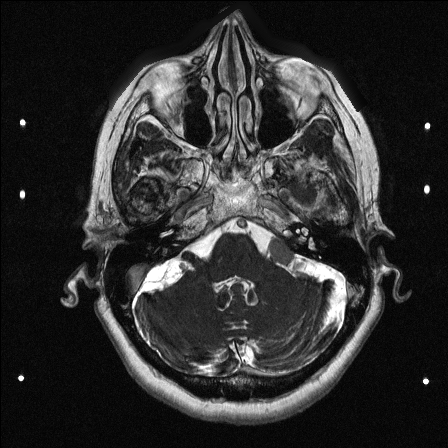
Stereotactic planning MRI (1.5 T), axial, 74-year-old female patient. Standard radiological display.
Heavily T2-weighted 3D CISS image, slice 38/80 from the bottom; slice spacing 1.5 mm.
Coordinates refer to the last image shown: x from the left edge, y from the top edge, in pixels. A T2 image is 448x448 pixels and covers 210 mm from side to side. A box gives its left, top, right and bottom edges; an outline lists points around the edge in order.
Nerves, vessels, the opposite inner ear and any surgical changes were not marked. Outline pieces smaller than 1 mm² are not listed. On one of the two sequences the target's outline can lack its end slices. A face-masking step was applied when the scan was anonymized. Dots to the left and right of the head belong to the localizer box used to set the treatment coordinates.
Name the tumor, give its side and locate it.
Left vestibular schwannoma (acoustic neuroma): box [269, 237, 296, 264]. It measures 14 x 12 mm on this slice (longest diameter and the width at right angles to it). Compared with the bright fluid it appears gray.
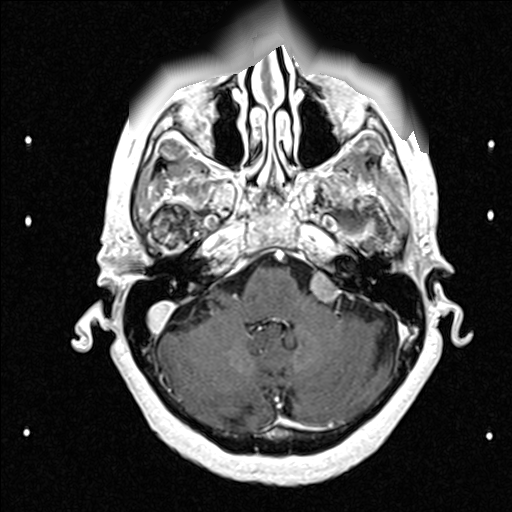
Nearly the same level, contrast-enhanced T1-weighted, slice 35/120.
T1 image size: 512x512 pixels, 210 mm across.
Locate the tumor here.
Tumor: box [311, 271, 339, 302]. It measures 13 x 10 mm on this slice (longest diameter and the width at right angles to it). Enhancement is strong and mostly uniform.
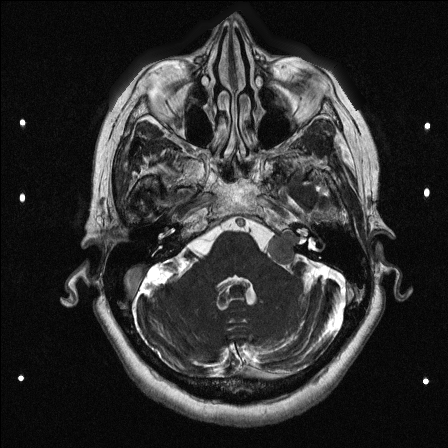
Next slice up, heavily T2-weighted 3D CISS (39 of 80).
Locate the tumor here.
Tumor: box [269, 231, 302, 264]. It measures 17 x 15 mm on this slice (longest diameter and the width at right angles to it). It is darker than the cerebrospinal fluid.
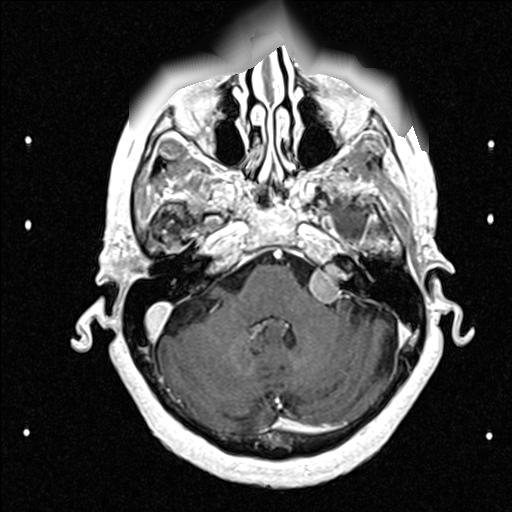
Nearly the same level, contrast-enhanced T1-weighted, slice 36/120.
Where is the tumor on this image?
Tumor: box [310, 264, 348, 302]. It measures 17 x 15 mm on this slice (longest diameter and the width at right angles to it).
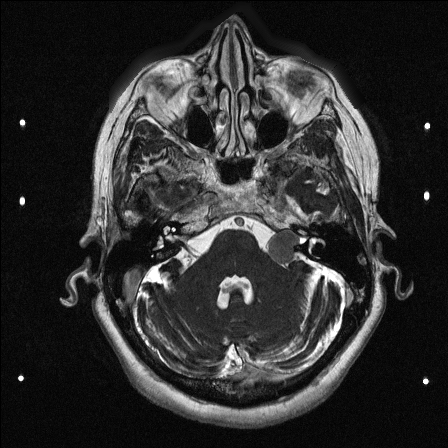
Next slice up, heavily T2-weighted 3D CISS (40 of 80).
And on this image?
Tumor: box [268, 230, 303, 264]. It measures 17 x 15 mm on this slice (longest diameter and the width at right angles to it). Its signal is lower than that of CSF on this sequence.
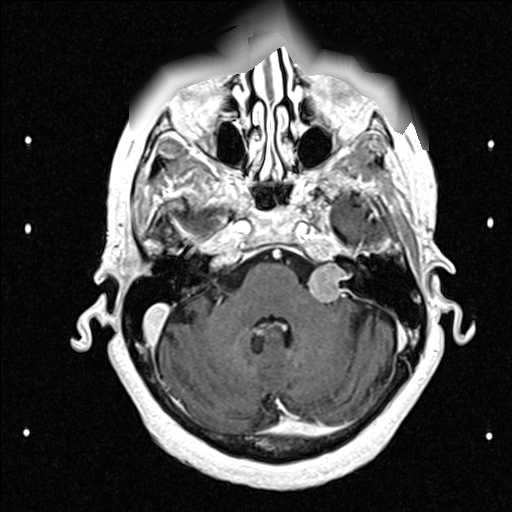
Nearly the same level, contrast-enhanced T1-weighted, slice 37/120.
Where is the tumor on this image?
Tumor: box [309, 263, 348, 302]. It measures 17 x 15 mm on this slice (longest diameter and the width at right angles to it).
These levels pass through the middle part of a left vestibular schwannoma (acoustic neuroma) that spans 14 mm from bottom to top.